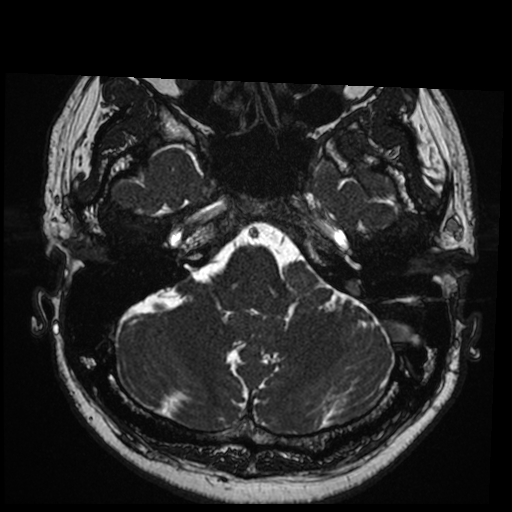
Axial 1.5 T MRI through the temporal bones and posterior fossa of a male patient; standard radiological display.
Slice 51 of 116, FIESTA (0.5 mm spacing, numbered from below).
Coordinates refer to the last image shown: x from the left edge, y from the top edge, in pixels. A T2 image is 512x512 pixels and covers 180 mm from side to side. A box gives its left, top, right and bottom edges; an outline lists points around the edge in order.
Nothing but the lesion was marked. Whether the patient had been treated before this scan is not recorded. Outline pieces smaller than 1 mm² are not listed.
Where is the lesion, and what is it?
There is a left-sided vestibular schwannoma (acoustic neuroma), outline [289,261], [283,266], [285,280], [288,282], [290,288], [295,290], [298,294], [307,295], [317,285], [316,274], [312,273], [305,266], [304,261]. It measures 14 x 11 mm on this slice (longest diameter and the width at right angles to it). It is darker than the cerebrospinal fluid.
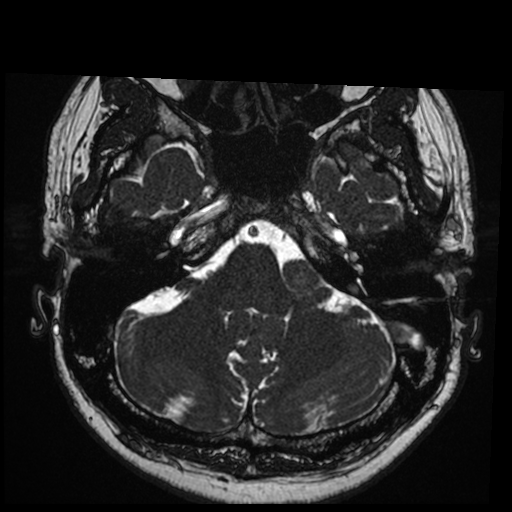
Slice 53 of 116.
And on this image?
Tumor: outline [283,263], [281,274], [286,283], [286,287], [291,294], [302,296], [318,285], [318,275], [307,265], [306,261], [288,259]. It measures 14 x 13 mm on this slice (longest diameter and the width at right angles to it).
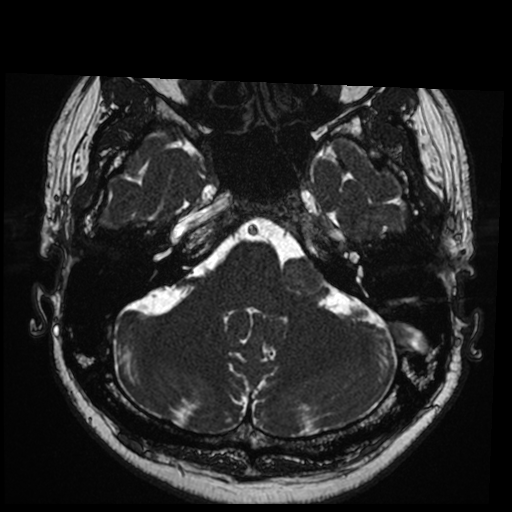
Slice 55 of 116.
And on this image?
Tumor: outline [285,262], [281,273], [282,285], [285,290], [290,290], [295,294], [309,297], [325,287], [323,274], [318,272], [306,258], [292,258]. It measures 16 x 13 mm on this slice (longest diameter and the width at right angles to it).
These levels pass through the lower part of a left vestibular schwannoma (acoustic neuroma) that spans 16 mm from bottom to top.